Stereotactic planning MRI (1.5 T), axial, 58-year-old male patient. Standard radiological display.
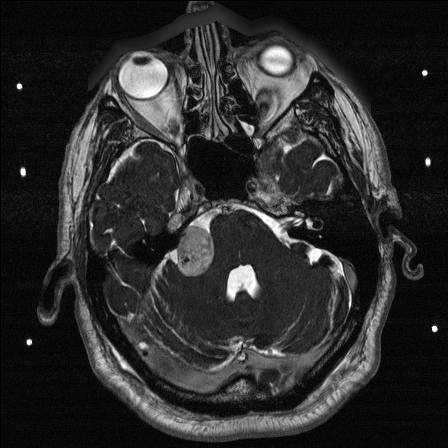
CISS image, slice 25/80 from the bottom; slice spacing 1.5 mm.
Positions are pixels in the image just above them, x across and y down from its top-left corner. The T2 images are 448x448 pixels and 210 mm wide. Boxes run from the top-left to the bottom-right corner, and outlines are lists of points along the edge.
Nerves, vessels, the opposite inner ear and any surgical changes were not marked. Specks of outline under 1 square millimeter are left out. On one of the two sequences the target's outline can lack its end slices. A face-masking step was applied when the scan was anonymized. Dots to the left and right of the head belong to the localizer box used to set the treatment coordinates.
On the patient's right side there is a vestibular schwannoma: box [177, 226, 215, 277]. On this slice it is 24 mm along its longest axis and 18 mm across. Its signal is lower than that of CSF on this sequence.
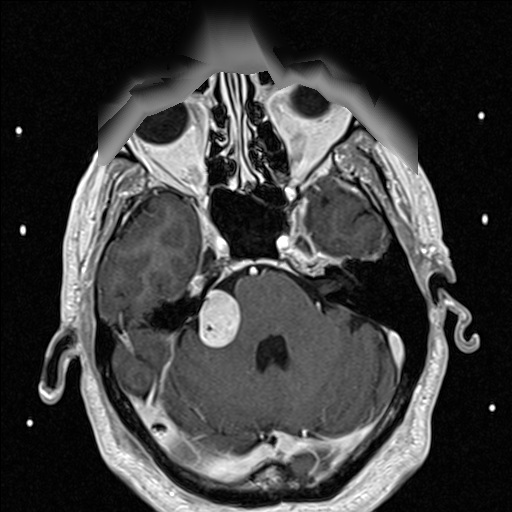
The matching contrast-enhanced T1-weighted slice (47 of 120).
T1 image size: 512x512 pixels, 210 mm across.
Schwannoma, box [199, 290, 241, 348]. On this slice it is 24 mm along its longest axis and 18 mm across. It is bright after contrast.
This level passes through the middle part of a right vestibular schwannoma that spans 24 mm from bottom to top.